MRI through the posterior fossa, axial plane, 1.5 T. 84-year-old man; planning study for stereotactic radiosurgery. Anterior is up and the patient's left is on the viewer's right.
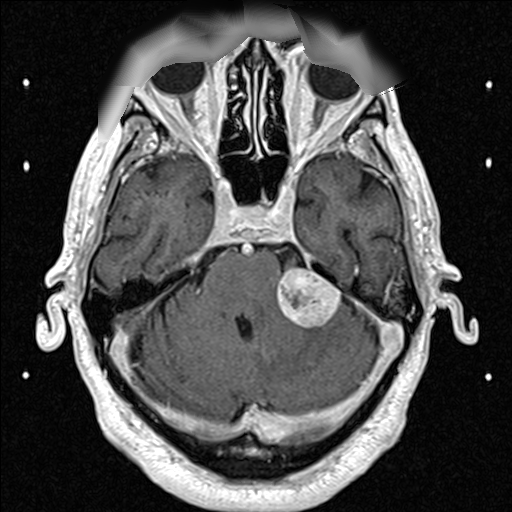
Contrast-enhanced T1-weighted image, slice 40/120 from the bottom; slice spacing 1.5 mm.
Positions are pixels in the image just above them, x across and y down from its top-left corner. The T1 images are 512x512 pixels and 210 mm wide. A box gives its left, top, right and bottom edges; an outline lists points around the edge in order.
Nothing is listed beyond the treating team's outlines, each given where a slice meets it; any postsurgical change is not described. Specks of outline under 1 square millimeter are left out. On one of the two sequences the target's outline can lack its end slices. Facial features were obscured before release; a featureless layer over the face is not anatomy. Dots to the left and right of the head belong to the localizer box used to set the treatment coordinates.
Left vestibular schwannoma: box (x1=277 y1=268 x2=341 y2=328). On this slice it is 27 mm along its longest axis and 25 mm across. It is bright after contrast.
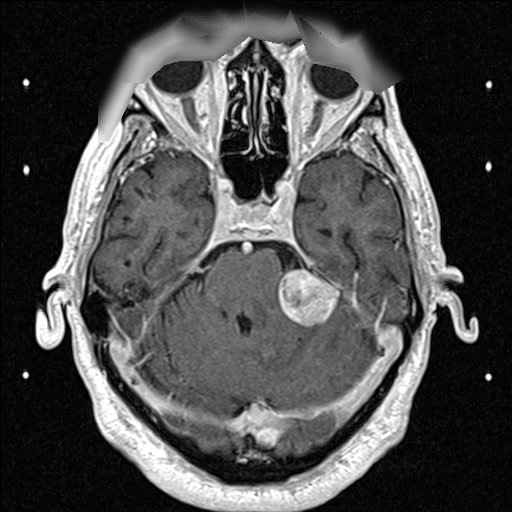
Contrast-enhanced T1-weighted, one slice higher (41/120).
The tumor on this image: box (x1=278 y1=269 x2=338 y2=327). On this slice it is 26 mm along its longest axis and 23 mm across. The lesion enhances.
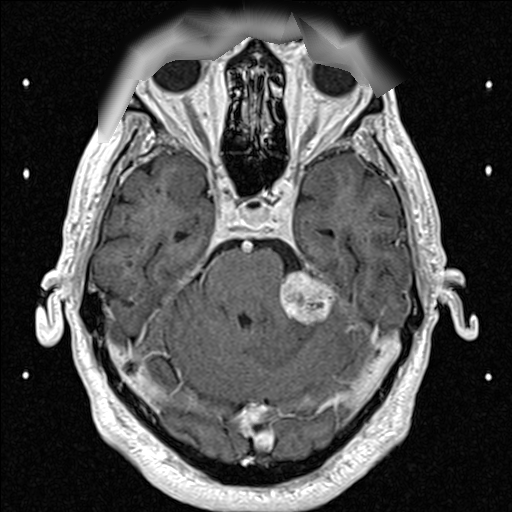
Contrast-enhanced T1-weighted, one slice higher (42/120).
The tumor on this image: box (x1=280 y1=271 x2=333 y2=325). On this slice it is 24 mm along its longest axis and 20 mm across. The lesion enhances.
These levels pass through the upper part of a left vestibular schwannoma that spans 30 mm from bottom to top.